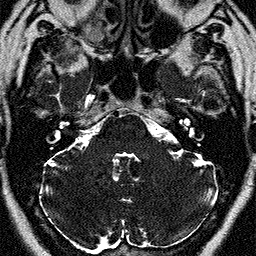
Axial 1 T MRI through the temporal bones and posterior fossa of a woman; standard radiological display.
Slice 14 of 30, thin-slice T2-weighted (0.7 mm spacing, numbered from below).
Findings:
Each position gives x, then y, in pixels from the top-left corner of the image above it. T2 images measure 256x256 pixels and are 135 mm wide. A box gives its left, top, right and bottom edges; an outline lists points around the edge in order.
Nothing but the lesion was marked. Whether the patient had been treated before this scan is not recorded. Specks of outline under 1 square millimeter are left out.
On the patient's right side there is an acoustic neuroma (vestibular schwannoma): outline (63, 129), (62, 134), (67, 135), (71, 139), (76, 139), (77, 138), (77, 136), (78, 136), (77, 131), (70, 130), (67, 128). On this slice it is 8.7 mm along its longest axis and 5.5 mm across. Compared with the bright fluid it appears gray.
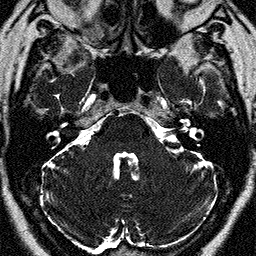
Slice 16 of 30, 1.4 mm higher.
Schwannoma, outline (61, 131), (61, 135), (63, 137), (78, 137), (80, 134), (80, 131), (77, 131), (77, 130). On this slice it is 10 mm along its longest axis and 4.8 mm across. The tumor's outline ends on this slice.
Summary:
These levels pass through the middle part of a right acoustic neuroma (vestibular schwannoma) that spans 2.8 mm from bottom to top.